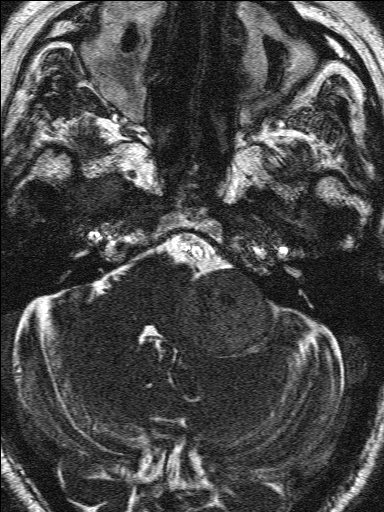
Routine MRI of the internal auditory meatuses and cerebellopontine angles, axial plane, 1.5 T, man. The patient's left is on the viewer's right.
Heavily T2-weighted 3D CISS, slice 15 of 40 (counted upward, 0.9 mm apart).
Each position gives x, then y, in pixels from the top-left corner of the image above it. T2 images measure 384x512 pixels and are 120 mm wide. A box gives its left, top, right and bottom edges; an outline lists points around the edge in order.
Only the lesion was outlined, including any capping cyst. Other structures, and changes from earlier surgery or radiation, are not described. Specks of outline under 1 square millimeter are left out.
On the patient's left side there is an acoustic neuroma (vestibular schwannoma): outline (217, 270), (201, 275), (185, 288), (176, 306), (176, 327), (193, 349), (205, 355), (228, 356), (265, 340), (274, 318), (265, 295), (238, 271). On this slice it is 31 mm along its longest axis and 28 mm across. Its signal is lower than that of CSF on this sequence.
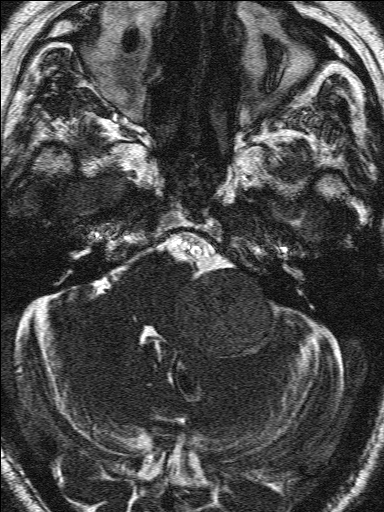
Slice 16 of 40, 0.9 mm higher.
Schwannoma, outline (182, 286), (176, 295), (173, 315), (180, 333), (195, 350), (217, 359), (242, 359), (257, 353), (268, 342), (274, 328), (273, 315), (253, 277), (237, 270), (211, 270). On this slice it is 32 mm along its longest axis and 28 mm across.
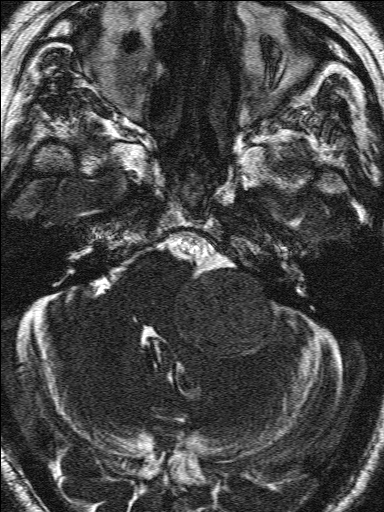
Slice 17 of 40, 0.9 mm higher.
Schwannoma, outline (187, 280), (177, 293), (174, 319), (179, 333), (193, 348), (215, 357), (243, 357), (269, 342), (274, 330), (274, 310), (255, 277), (243, 270), (223, 268). On this slice it is 32 mm along its longest axis and 29 mm across.
These levels pass through the middle part of the tumor, which is 34 mm tall in all.